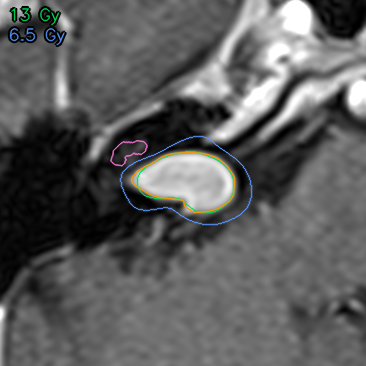
Gamma Knife treatment plan for a 67-year-old male patient, shown on enlarged axial MRI (50 mm across). The patient's right is on the left of the image.
Post-gadolinium T1-weighted, lower part of the target.
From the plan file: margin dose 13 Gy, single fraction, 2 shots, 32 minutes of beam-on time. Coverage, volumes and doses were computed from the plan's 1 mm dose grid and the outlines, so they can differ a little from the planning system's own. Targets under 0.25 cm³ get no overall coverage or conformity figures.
The orange line is the outline of the target, a right vestibular schwannoma. The green line is the prescription isodose, 13 Gy, and the blue line is half of it, 6.5 Gy. The pink line outlines the right cochlea. On this slice about 97% of the target is inside the prescription isodose. The cochlea lies outside the 6.5 Gy line on this slice.
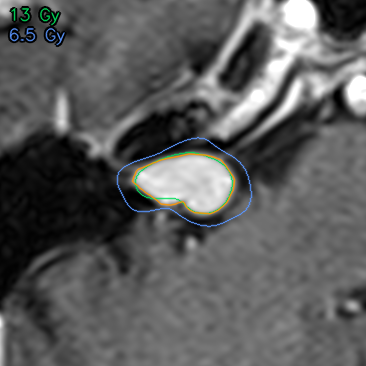
Post-gadolinium T1-weighted, largest cross-section of the target.
On this slice about 95% of the target is inside the prescription isodose.
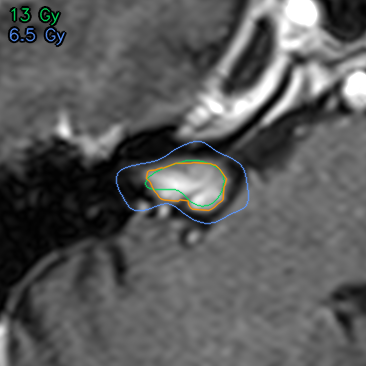
Upper level, post-gadolinium T1-weighted.
On this slice about 82% of the target is inside the prescription isodose, and the rest lies outside it.
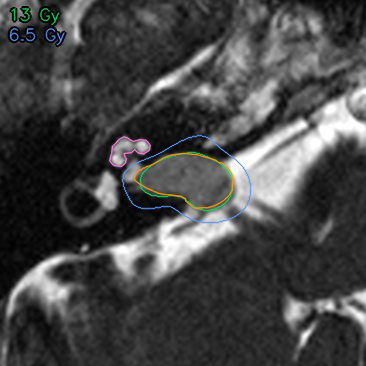
High-resolution T2-weighted (CISS), level of the cochlea.
On this slice about 97% of the target is inside the prescription isodose. The cochlea lies outside the 6.5 Gy line on this slice.
The target volume is 0.40 cm³ and the prescription isodose volume is 0.38 cm³. Coverage is about 91% and selectivity about 0.97, for a Paddick conformity index of about 0.88. The gradient index is about 2.8. The maximum dose is about 30 Gy, so the prescription falls on the 43% isodose.
Over all its slices, the cochlea receives a mean dose of about 2.9 Gy and a maximum of about 5.1 Gy.